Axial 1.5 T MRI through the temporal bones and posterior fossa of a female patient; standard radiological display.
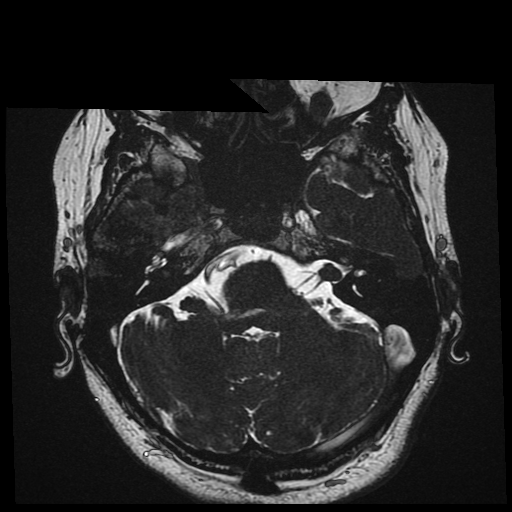
FIESTA, slice 36 of 64 (counted upward, 0.5 mm apart).
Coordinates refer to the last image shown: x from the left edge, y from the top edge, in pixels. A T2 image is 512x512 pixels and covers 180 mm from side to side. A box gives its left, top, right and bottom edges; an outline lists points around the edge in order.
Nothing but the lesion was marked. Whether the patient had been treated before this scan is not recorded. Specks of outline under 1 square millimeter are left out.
There is a left-sided vestibular schwannoma, outline (319, 270), (319, 277), (322, 280), (330, 281), (330, 282), (336, 282), (336, 281), (339, 281), (342, 278), (342, 274), (341, 274), (340, 270), (338, 270), (331, 263), (325, 263), (324, 266). It measures 8.5 x 6.6 mm on this slice (longest diameter and the width at right angles to it). Compared with the bright fluid it appears gray.
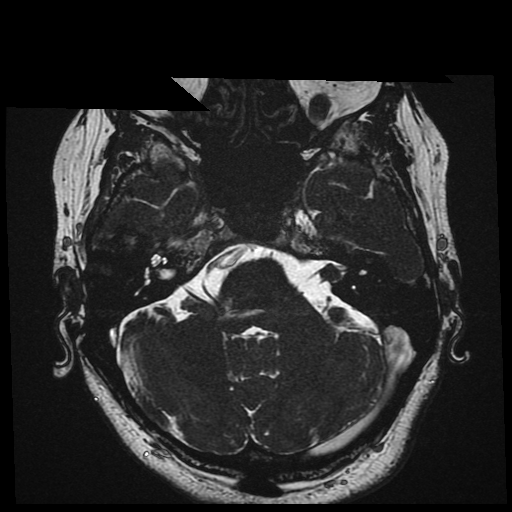
Slice 38 of 64.
Schwannoma, outline (319, 270), (319, 273), (320, 273), (323, 280), (329, 280), (330, 282), (334, 282), (335, 280), (338, 280), (340, 277), (340, 271), (336, 267), (334, 267), (332, 264), (328, 264), (324, 268). It measures 7.7 x 6.3 mm on this slice (longest diameter and the width at right angles to it).
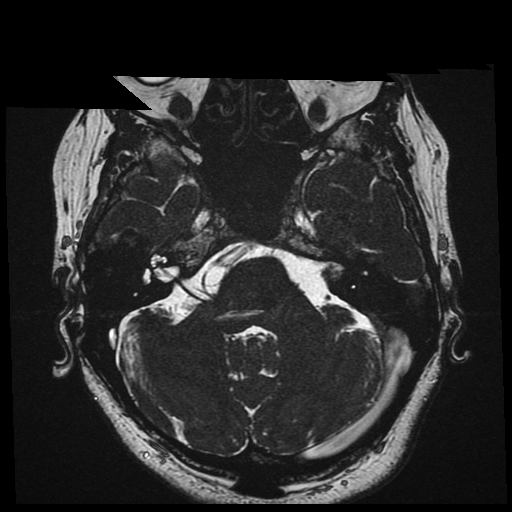
Slice 40 of 64.
Schwannoma, outline (321, 271), (321, 277), (323, 279), (330, 280), (331, 282), (337, 282), (337, 280), (339, 279), (339, 272), (337, 272), (332, 266), (328, 266). It measures 6.9 x 5.4 mm on this slice (longest diameter and the width at right angles to it).
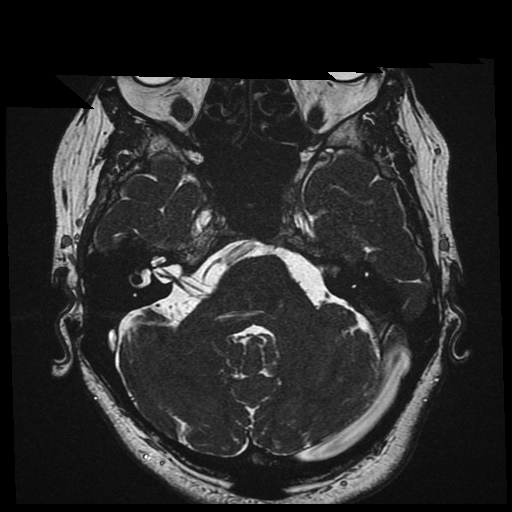
Slice 42 of 64.
Schwannoma, box [322, 270, 332, 280]. It measures 4.4 x 3.7 mm on this slice (longest diameter and the width at right angles to it). This is the highest slice with a tumor outline.
These levels pass through the upper part of the tumor, which is 7.5 mm tall in all.